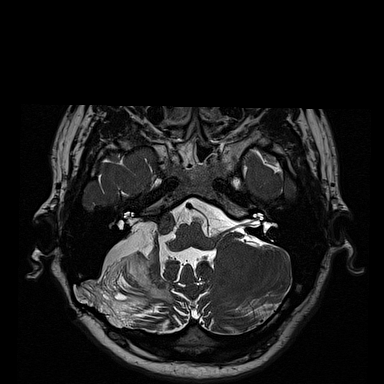
Axial MRI of the internal auditory canals at 3 T in a man, from routine clinical care. The patient's right is on the left of the image.
Slice 25 of 60, high-resolution T2-weighted (SPACE) (0.5 mm spacing, numbered from below).
FINDINGS:
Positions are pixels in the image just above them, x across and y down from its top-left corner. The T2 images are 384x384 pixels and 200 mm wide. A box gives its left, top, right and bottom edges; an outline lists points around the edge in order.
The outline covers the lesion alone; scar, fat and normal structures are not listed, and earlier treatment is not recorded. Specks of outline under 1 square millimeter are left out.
Right vestibular schwannoma: outline (143,218), (144,222), (145,221), (155,221), (158,224), (158,231), (162,236), (166,236), (167,234), (170,234), (176,227), (176,219), (171,212), (165,212), (164,214), (162,214), (161,216), (158,216), (158,217), (144,217). On this slice it is 18 mm along its longest axis and 13 mm across. Compared with the bright fluid it appears gray.
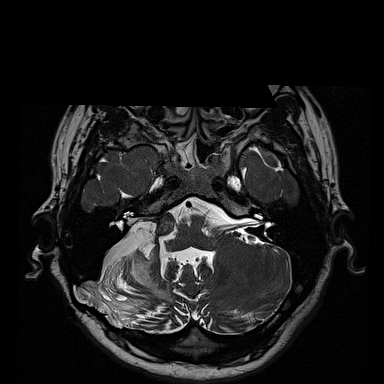
Slice 27 of 60, 1 mm higher.
The tumor on this image: outline (175,227), (175,219), (174,219), (174,215), (172,213), (164,213), (161,217), (145,217), (145,216), (140,217), (141,221), (151,220), (152,222), (156,223), (155,234), (157,236), (168,235). On this slice it is 19 mm along its longest axis and 14 mm across.
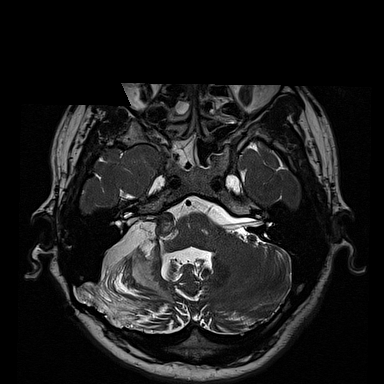
Slice 29 of 60, 1 mm higher.
The tumor on this image: outline (141,216), (141,218), (140,218), (141,222), (156,222), (155,231), (160,238), (168,236), (175,226), (176,217), (171,213), (162,213), (161,215), (143,215), (143,216). On this slice it is 19 mm along its longest axis and 13 mm across. It is darker than the cerebrospinal fluid.
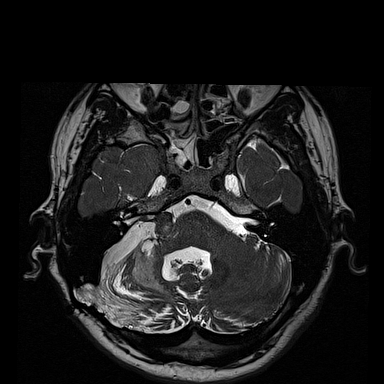
Slice 31 of 60, 1 mm higher.
The tumor on this image: outline (137,218), (138,221), (141,221), (141,222), (155,222), (155,235), (158,238), (166,237), (172,231), (172,228), (173,228), (173,216), (170,213), (161,213), (159,216), (154,216), (154,215), (140,216). On this slice it is 19 mm along its longest axis and 14 mm across.
Impression:
These levels pass through the middle part of the tumor, which is 14 mm tall in all.